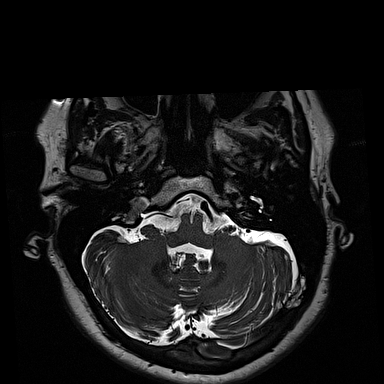
Axial MRI of the internal auditory canals at 3 T in a female patient, from routine clinical care. The patient's right is on the left of the image.
T2-weighted 3D SPACE image, slice 21/60 from the bottom; slice spacing 0.5 mm.
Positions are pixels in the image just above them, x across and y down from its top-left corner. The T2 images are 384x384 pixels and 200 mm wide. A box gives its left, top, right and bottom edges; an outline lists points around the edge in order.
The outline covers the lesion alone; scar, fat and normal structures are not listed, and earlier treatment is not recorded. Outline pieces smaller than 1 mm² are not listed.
There is a right-sided vestibular schwannoma (acoustic neuroma), outline (145 201), (143 201), (142 199), (139 199), (139 198), (133 198), (132 200), (130 200), (131 207), (128 211), (128 219), (129 220), (135 220), (137 214), (139 212), (143 212), (146 209). Longest in-plane diameter 13 mm, perpendicular width 9.3 mm. Its signal is lower than that of CSF on this sequence.
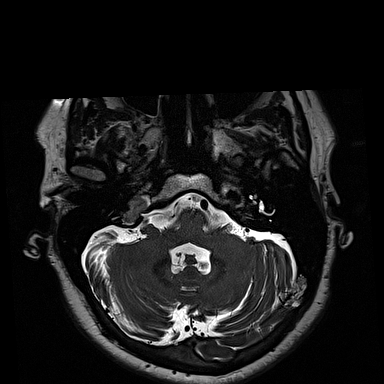
Slice 23 of 60.
Schwannoma, outline (141 196), (133 196), (131 199), (128 200), (128 209), (123 214), (123 219), (126 223), (133 223), (134 221), (136 221), (138 219), (139 215), (141 213), (143 213), (144 211), (147 210), (148 203). Longest in-plane diameter 16 mm, perpendicular width 11 mm. Compared with the bright fluid it appears gray.
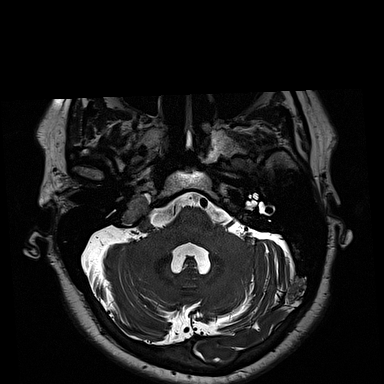
Slice 25 of 60.
Schwannoma, outline (146 197), (132 196), (130 199), (128 199), (128 201), (126 202), (127 209), (124 211), (121 218), (121 221), (123 221), (124 224), (136 223), (141 216), (147 214), (150 211), (151 206), (148 203). Longest in-plane diameter 18 mm, perpendicular width 13 mm.
These levels pass through the lower part of a right vestibular schwannoma (acoustic neuroma) that spans 18 mm from bottom to top.